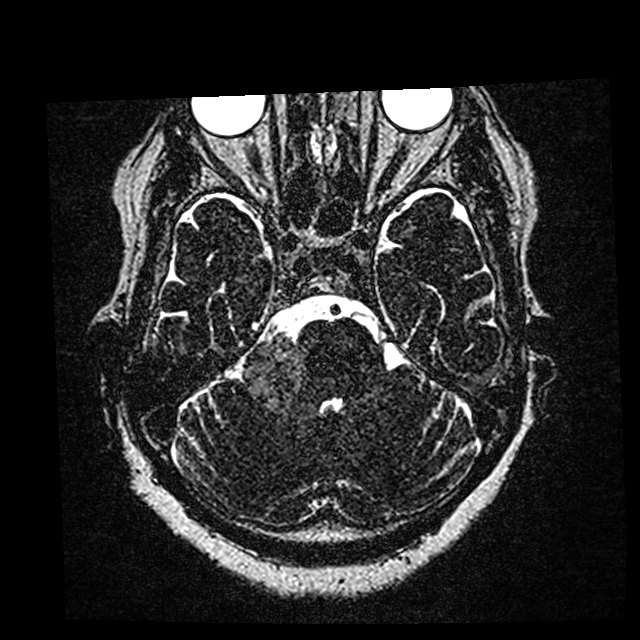
Axial MRI of the internal auditory canals at 1.5 T in a female patient, from routine clinical care. The patient's right is on the left of the image.
Heavily T2-weighted, slice 54 of 72 (counted upward, 0.6 mm apart).
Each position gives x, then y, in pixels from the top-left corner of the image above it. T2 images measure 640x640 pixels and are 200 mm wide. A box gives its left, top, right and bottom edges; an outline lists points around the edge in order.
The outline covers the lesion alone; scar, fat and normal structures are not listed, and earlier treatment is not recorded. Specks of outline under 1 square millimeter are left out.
On the patient's right side there is an acoustic neuroma (vestibular schwannoma): box {"left": 243, "top": 333, "right": 308, "bottom": 413}. Longest in-plane diameter 25 mm, perpendicular width 21 mm. It is darker than the cerebrospinal fluid.
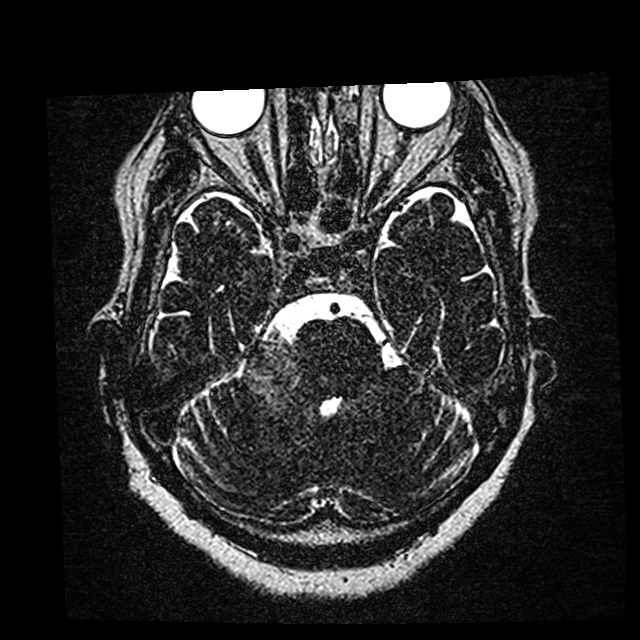
Slice 56 of 72, 1.2 mm higher.
Schwannoma, box {"left": 242, "top": 329, "right": 301, "bottom": 402}. Longest in-plane diameter 23 mm, perpendicular width 18 mm.
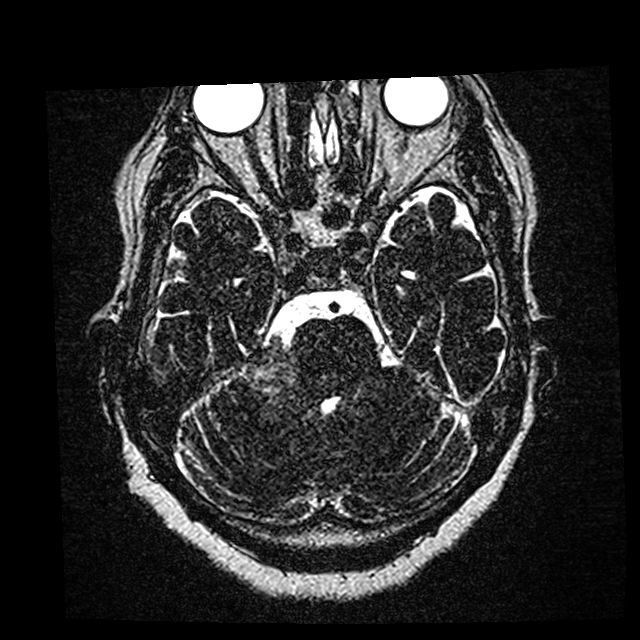
Slice 58 of 72, 1.2 mm higher.
Schwannoma, box {"left": 244, "top": 337, "right": 298, "bottom": 394}. Longest in-plane diameter 18 mm, perpendicular width 17 mm. Compared with the bright fluid it appears gray.
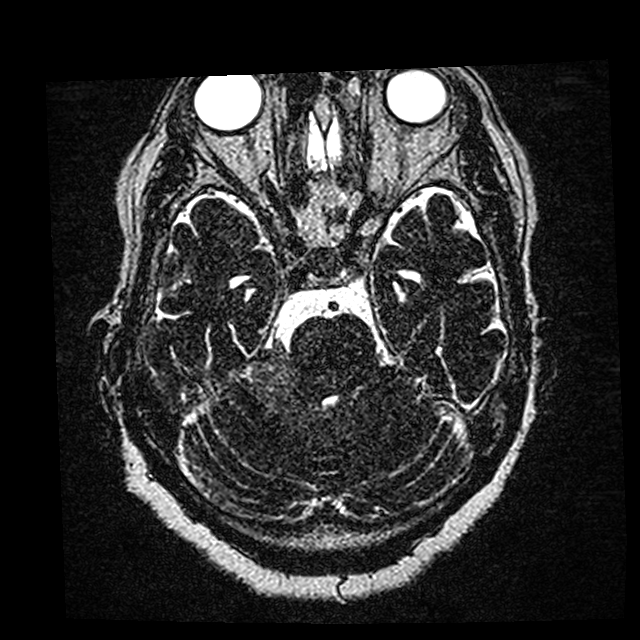
Slice 60 of 72, 1.2 mm higher.
Schwannoma, box {"left": 253, "top": 342, "right": 294, "bottom": 393}. Longest in-plane diameter 17 mm, perpendicular width 13 mm. Its signal is lower than that of CSF on this sequence.
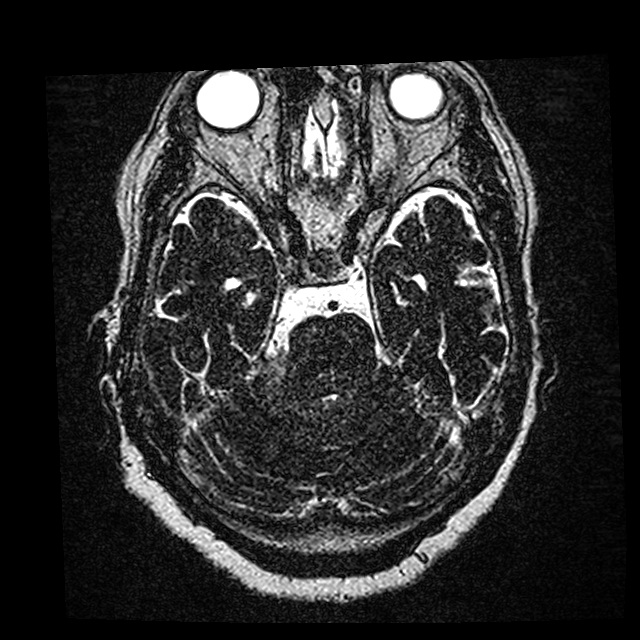
Slice 62 of 72, 1.2 mm higher.
Schwannoma, box {"left": 257, "top": 353, "right": 290, "bottom": 386}. Longest in-plane diameter 13 mm, perpendicular width 8.9 mm. Compared with the bright fluid it appears gray. This slice clips the upper edge of the tumor.
These levels pass through the upper part of the tumor, which is 20 mm tall in all.